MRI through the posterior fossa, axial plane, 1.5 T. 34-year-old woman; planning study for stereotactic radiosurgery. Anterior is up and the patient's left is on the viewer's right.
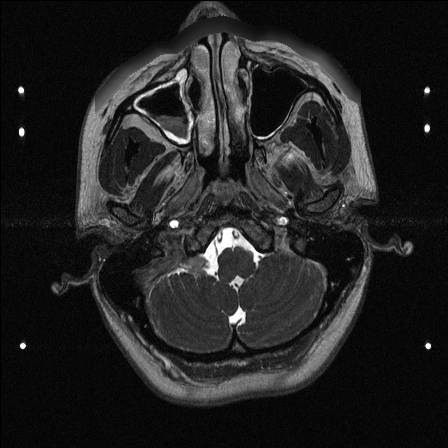
Heavily T2-weighted 3D CISS image, slice 16/80 from the bottom; slice spacing 1.5 mm.
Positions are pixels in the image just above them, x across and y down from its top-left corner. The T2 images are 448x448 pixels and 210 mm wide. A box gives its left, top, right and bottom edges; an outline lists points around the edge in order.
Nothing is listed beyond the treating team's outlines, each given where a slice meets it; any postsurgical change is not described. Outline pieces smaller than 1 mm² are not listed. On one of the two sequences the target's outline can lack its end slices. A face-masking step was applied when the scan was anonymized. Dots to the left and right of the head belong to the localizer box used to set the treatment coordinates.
Right vestibular schwannoma (acoustic neuroma): outline (x=204, y=274), (x=202, y=274), (x=201, y=276), (x=197, y=275), (x=197, y=273), (x=192, y=273), (x=190, y=271), (x=191, y=270), (x=190, y=268), (x=186, y=265), (x=186, y=262), (x=190, y=259), (x=198, y=256), (x=202, y=258), (x=205, y=261), (x=203, y=268). On this slice it is 10 mm along its longest axis and 8.5 mm across. Its signal is lower than that of CSF on this sequence.
This level passes through the lower part of a right vestibular schwannoma (acoustic neuroma) that spans 28 mm from bottom to top.